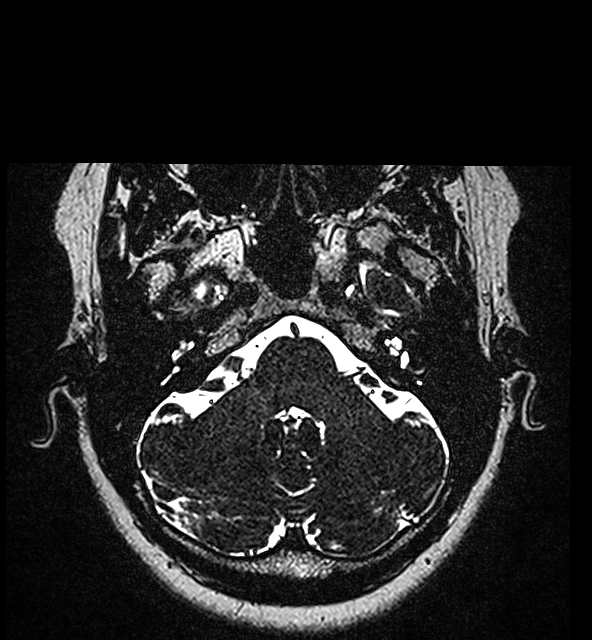
Axial MRI of the internal auditory canals at 1.5 T in a woman, from routine clinical care. The patient's right is on the left of the image.
High-resolution T2-weighted (SPACE) image, slice 30/72 from the bottom; slice spacing 0.6 mm.
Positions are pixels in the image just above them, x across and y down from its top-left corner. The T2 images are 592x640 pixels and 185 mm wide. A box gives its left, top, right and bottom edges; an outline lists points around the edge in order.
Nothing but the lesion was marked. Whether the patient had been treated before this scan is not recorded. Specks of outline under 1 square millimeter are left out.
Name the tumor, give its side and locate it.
Right vestibular schwannoma: box {"x1": 225, "y1": 357, "x2": 244, "y2": 372}. It measures 6.7 x 5.6 mm on this slice (longest diameter and the width at right angles to it).
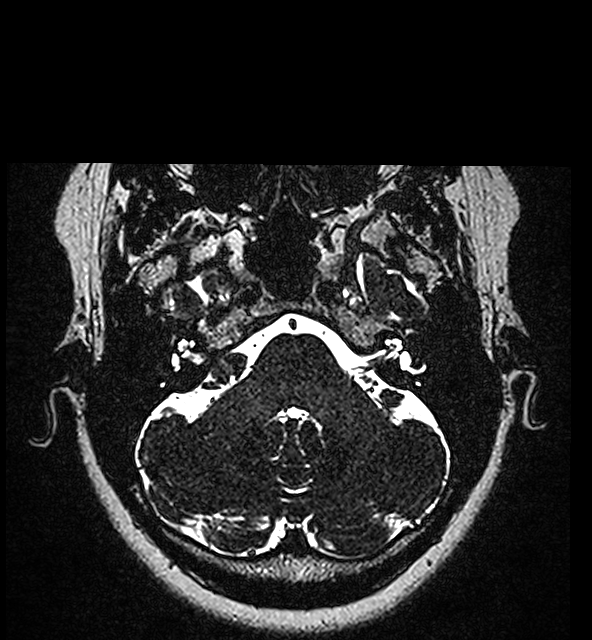
Slice 32 of 72.
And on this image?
Tumor: box {"x1": 202, "y1": 353, "x2": 247, "y2": 384}. It measures 14 x 9.9 mm on this slice (longest diameter and the width at right angles to it). Its signal is lower than that of CSF on this sequence.
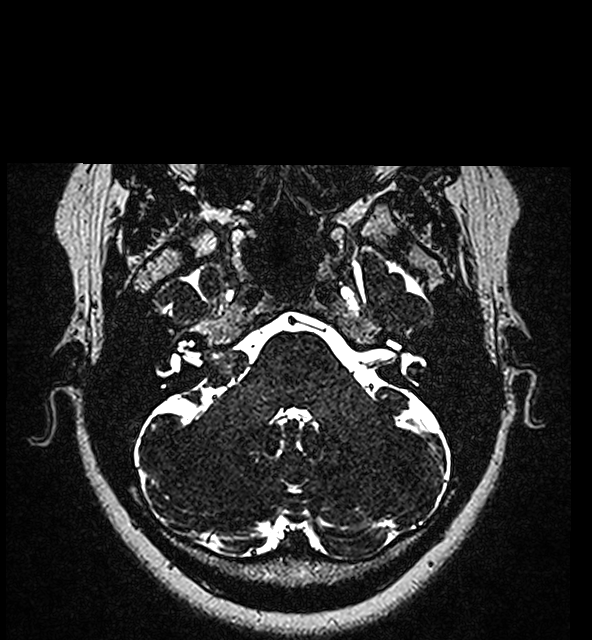
Slice 34 of 72.
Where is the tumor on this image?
Tumor: box {"x1": 201, "y1": 351, "x2": 249, "y2": 388}. It measures 15 x 12 mm on this slice (longest diameter and the width at right angles to it).
These levels pass through the lower part of the tumor, which is 12 mm tall in all.